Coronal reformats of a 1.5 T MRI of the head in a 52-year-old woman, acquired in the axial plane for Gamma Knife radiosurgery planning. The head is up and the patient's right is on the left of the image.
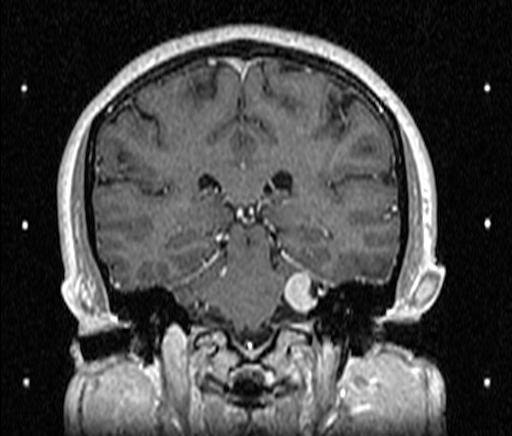
Coronal view 1/3 (anterior first), contrast-enhanced T1-weighted.
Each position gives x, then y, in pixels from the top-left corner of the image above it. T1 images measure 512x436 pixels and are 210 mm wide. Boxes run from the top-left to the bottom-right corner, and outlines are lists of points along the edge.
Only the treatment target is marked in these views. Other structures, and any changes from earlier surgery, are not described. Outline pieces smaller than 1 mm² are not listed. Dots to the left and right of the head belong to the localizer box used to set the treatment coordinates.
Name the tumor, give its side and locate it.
Left vestibular schwannoma (acoustic neuroma): box {"left": 284, "top": 272, "right": 317, "bottom": 313}. Transverse 14 mm, craniocaudal 17 mm in this plane. The lesion enhances fairly homogeneously.
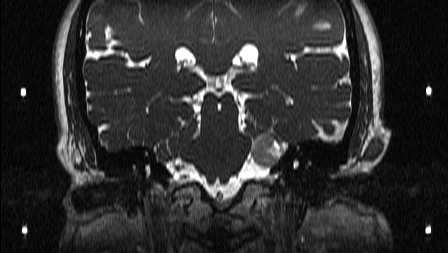
Heavily T2-weighted 3D CISS, same coronal plane.
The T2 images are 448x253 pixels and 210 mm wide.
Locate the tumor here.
Tumor: box {"left": 250, "top": 133, "right": 279, "bottom": 169}. Transverse 14 mm, craniocaudal 17 mm in this plane. Compared with the bright fluid it appears gray.
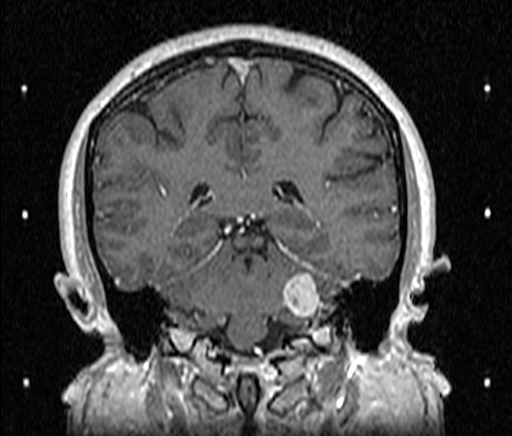
Coronal view 2/3 (anterior first), contrast-enhanced T1-weighted.
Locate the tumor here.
Tumor: box {"left": 283, "top": 273, "right": 320, "bottom": 317}. Transverse 15 mm, craniocaudal 18 mm in this plane. The lesion enhances.
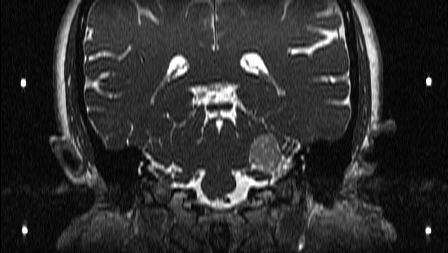
Heavily T2-weighted 3D CISS, same coronal plane.
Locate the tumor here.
Tumor: box {"left": 249, "top": 134, "right": 282, "bottom": 173}. Transverse 15 mm, craniocaudal 18 mm in this plane.
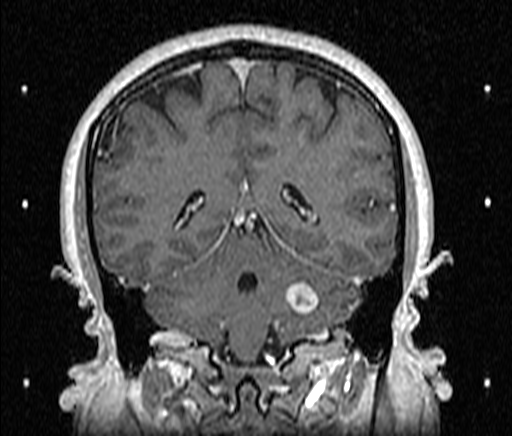
Coronal view 3/3 (anterior first), contrast-enhanced T1-weighted.
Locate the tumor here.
Tumor: box {"left": 285, "top": 282, "right": 319, "bottom": 314}. Transverse 14 mm, craniocaudal 13 mm in this plane.
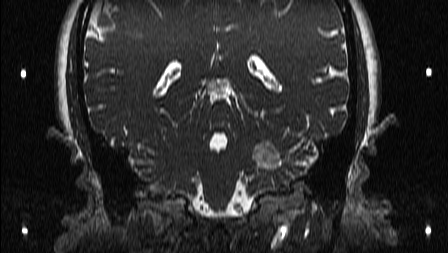
Heavily T2-weighted 3D CISS, same coronal plane.
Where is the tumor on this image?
Tumor: box {"left": 251, "top": 142, "right": 281, "bottom": 170}. Transverse 14 mm, craniocaudal 13 mm in this plane.
From the outlines on all axial T1 slices, the tumor spans 16 mm from side to side, 19 mm from front to back and 20 mm from bottom to top; its volume is 2.5 cm³.